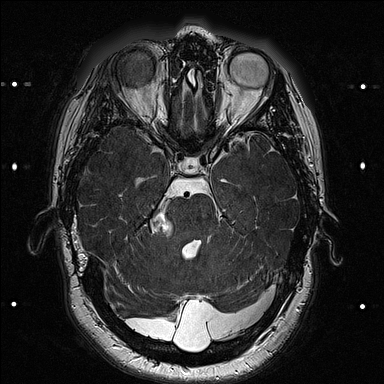
43-year-old female patient. Axial 1.5 T MRI through the skull base and posterior fossa, done to plan Gamma Knife treatment; right side of the patient on the left.
T2-weighted 3D turbo spin-echo image, slice 31/40 from the bottom; slice spacing 1.5 mm.
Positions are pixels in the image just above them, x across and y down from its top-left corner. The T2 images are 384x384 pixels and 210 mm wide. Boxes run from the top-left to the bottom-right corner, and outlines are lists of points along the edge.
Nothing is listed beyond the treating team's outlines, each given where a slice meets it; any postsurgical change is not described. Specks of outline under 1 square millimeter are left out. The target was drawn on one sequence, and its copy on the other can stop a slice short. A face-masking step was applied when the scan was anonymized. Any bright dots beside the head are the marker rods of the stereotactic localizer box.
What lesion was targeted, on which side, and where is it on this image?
Acoustic neuroma (vestibular schwannoma) on the right, outline (169,236), (161,235), (155,232), (152,226), (152,222), (157,216), (162,217), (170,221), (172,228). It measures 13 x 10 mm on this slice (longest diameter and the width at right angles to it).
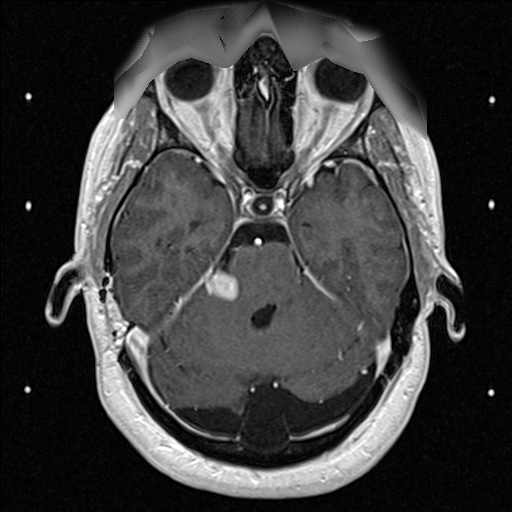
Post-gadolinium T1-weighted image at about the same level (slice 46 of 120).
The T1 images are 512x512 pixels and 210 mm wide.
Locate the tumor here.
Tumor: outline (208,286), (209,279), (216,270), (233,275), (237,278), (239,290), (238,296), (233,301), (224,300), (214,296). It measures 14 x 12 mm on this slice (longest diameter and the width at right angles to it). The lesion enhances fairly homogeneously.
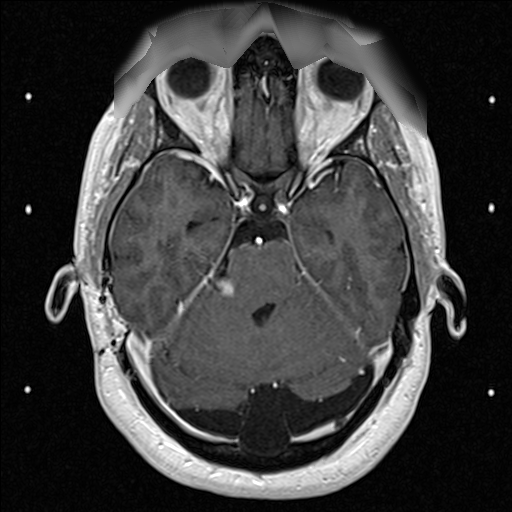
Next slice up, post-gadolinium T1-weighted (47 of 120).
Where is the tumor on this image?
Tumor: outline (218,281), (229,279), (233,280), (235,287), (234,297), (222,296), (220,294), (221,291), (217,286). It measures 9 x 7.6 mm on this slice (longest diameter and the width at right angles to it). The lesion enhances. The tumor's outline ends on this slice.
These levels pass through the upper part of the tumor, which is 24 mm tall in all.